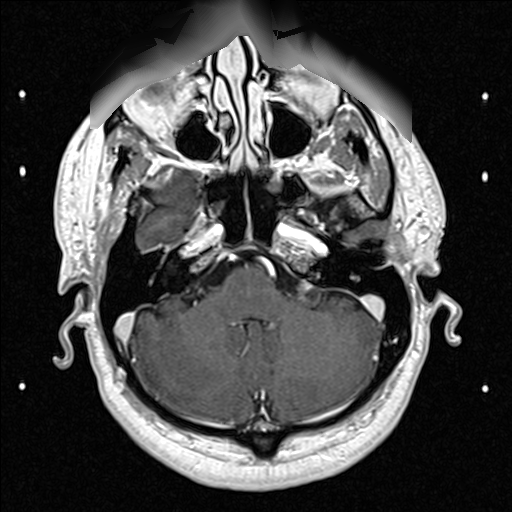
MRI through the posterior fossa, axial plane, 1.5 T. 56-year-old male patient; planning study for stereotactic radiosurgery. Anterior is up and the patient's left is on the viewer's right.
Contrast-enhanced T1-weighted 3D gradient-echo image, slice 30/120 from the bottom; slice spacing 1.5 mm.
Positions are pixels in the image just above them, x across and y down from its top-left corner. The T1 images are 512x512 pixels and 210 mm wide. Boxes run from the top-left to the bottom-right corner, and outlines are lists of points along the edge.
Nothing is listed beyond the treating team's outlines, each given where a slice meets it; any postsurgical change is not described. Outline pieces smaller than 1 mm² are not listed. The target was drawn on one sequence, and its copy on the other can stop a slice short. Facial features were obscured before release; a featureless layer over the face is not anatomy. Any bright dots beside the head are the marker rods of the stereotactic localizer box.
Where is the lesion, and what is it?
On the patient's left side there is a vestibular schwannoma (acoustic neuroma): box left=302, top=282, right=318, bottom=302. It measures 8.9 x 5.9 mm on this slice (longest diameter and the width at right angles to it). This is the lowest slice with a tumor outline.
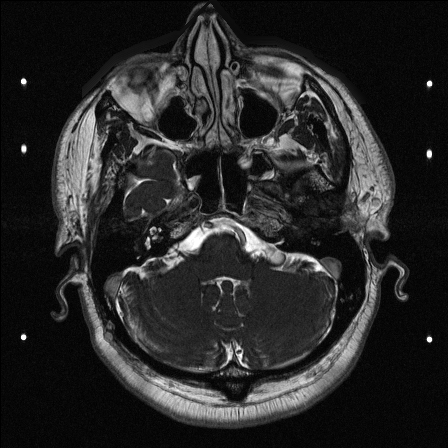
Nearly the same level, heavily T2-weighted 3D CISS, slice 32/80.
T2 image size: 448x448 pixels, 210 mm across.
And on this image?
Tumor: box left=269, top=246, right=282, bottom=263. It measures 8.9 x 6 mm on this slice (longest diameter and the width at right angles to it).
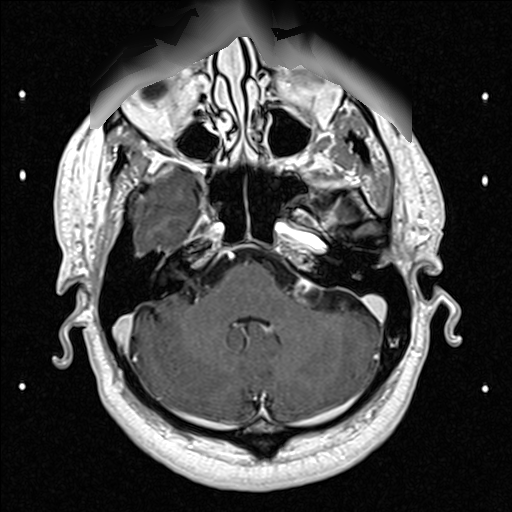
Contrast-enhanced T1-weighted 3D gradient-echo, one slice higher (31/120).
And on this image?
Tumor: box left=296, top=280, right=320, bottom=306. It measures 11 x 9.9 mm on this slice (longest diameter and the width at right angles to it). A large part of the lesion stays dark after contrast.
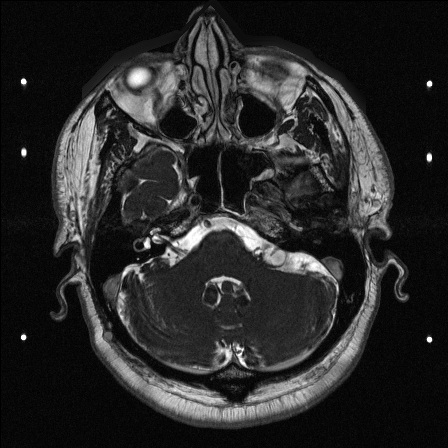
Nearly the same level, heavily T2-weighted 3D CISS, slice 33/80.
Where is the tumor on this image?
Tumor: box left=264, top=244, right=284, bottom=267. It measures 11 x 9.9 mm on this slice (longest diameter and the width at right angles to it).
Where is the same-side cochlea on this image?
Cochlea on the left, box left=290, top=223, right=302, bottom=231.
These levels pass through the lower part of a left vestibular schwannoma (acoustic neuroma) that spans 18 mm from bottom to top.
The shortest distance from the tumor to the cochlea, over all slices, is 1.7 mm.